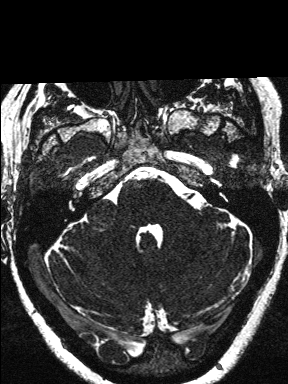
Routine clinical MRI of the inner ear region (axial, 1.5 T), female patient; right side of the patient on the left.
Slice 29 of 64, high-resolution T2-weighted (CISS) (0.7 mm spacing, numbered from below).
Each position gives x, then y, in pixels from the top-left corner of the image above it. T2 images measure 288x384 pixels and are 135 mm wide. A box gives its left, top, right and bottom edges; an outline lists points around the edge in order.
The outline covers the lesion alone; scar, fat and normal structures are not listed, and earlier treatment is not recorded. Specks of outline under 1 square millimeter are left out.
There is a right-sided vestibular schwannoma, box {"x1": 87, "y1": 199, "x2": 119, "y2": 232}. Longest in-plane diameter 16 mm, perpendicular width 15 mm. Compared with the bright fluid it appears gray.
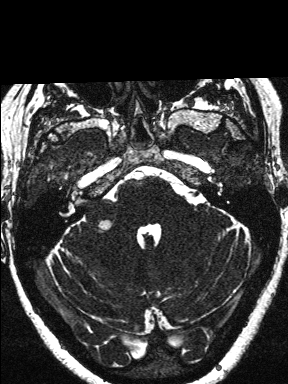
1.4 mm higher: slice 31/64.
The tumor on this image: box {"x1": 80, "y1": 199, "x2": 118, "y2": 233}. Longest in-plane diameter 19 mm, perpendicular width 16 mm.
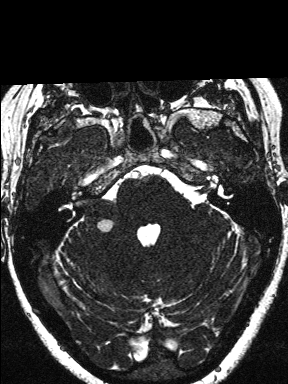
1.4 mm higher: slice 33/64.
The tumor on this image: box {"x1": 80, "y1": 199, "x2": 122, "y2": 235}. Longest in-plane diameter 21 mm, perpendicular width 18 mm.
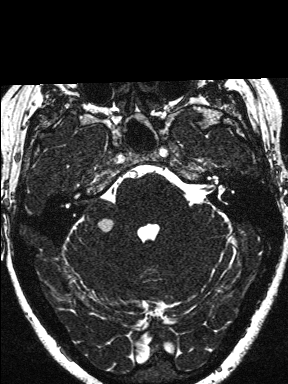
1.4 mm higher: slice 35/64.
The tumor on this image: box {"x1": 77, "y1": 198, "x2": 120, "y2": 237}. Longest in-plane diameter 23 mm, perpendicular width 17 mm. Compared with the bright fluid it appears gray.
Largest axial size 23 x 17 mm, craniocaudal extent 15 mm, volume 2.1 cm³ (from the T2 outlines on all slices).